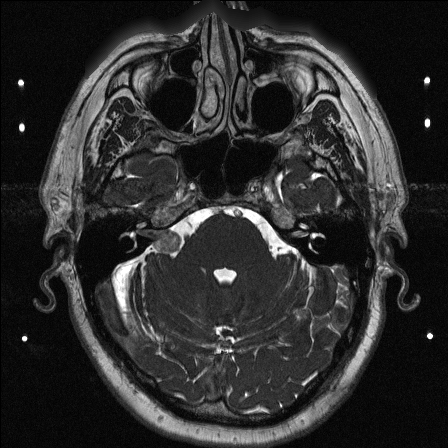
Axial MRI of the head at 1.5 T in a 54-year-old male patient, acquired for Gamma Knife radiosurgery planning. The patient's right is on the left of the image.
Slice 19 of 80, high-resolution T2-weighted (CISS) (1.5 mm spacing, numbered from below).
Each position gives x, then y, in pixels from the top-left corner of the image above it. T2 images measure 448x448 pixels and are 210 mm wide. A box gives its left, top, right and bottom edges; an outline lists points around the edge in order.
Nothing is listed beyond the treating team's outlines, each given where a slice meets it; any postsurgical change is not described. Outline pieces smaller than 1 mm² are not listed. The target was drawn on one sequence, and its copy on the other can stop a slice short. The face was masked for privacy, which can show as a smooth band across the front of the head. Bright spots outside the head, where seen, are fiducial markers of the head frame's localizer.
Vestibular schwannoma on the right, box {"x1": 139, "y1": 229, "x2": 181, "y2": 253}. On this slice it is 20 mm along its longest axis and 11 mm across. Its signal is lower than that of CSF on this sequence.
The right cochlea: box {"x1": 136, "y1": 222, "x2": 147, "y2": 229}.
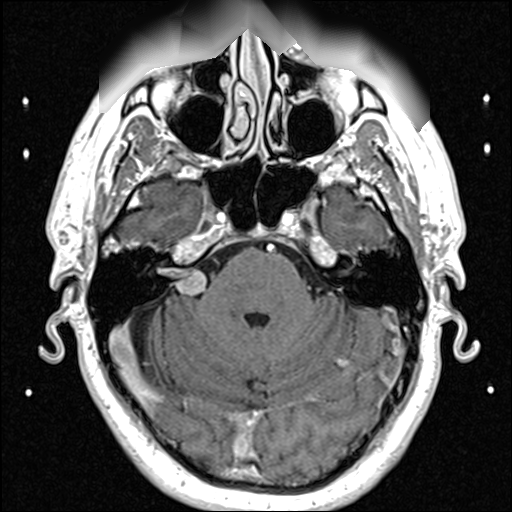
T1-weighted with contrast image at about the same level (slice 38 of 120).
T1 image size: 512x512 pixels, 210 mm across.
Schwannoma, box {"x1": 158, "y1": 268, "x2": 206, "y2": 296}. On this slice it is 20 mm along its longest axis and 11 mm across. It is bright after contrast.
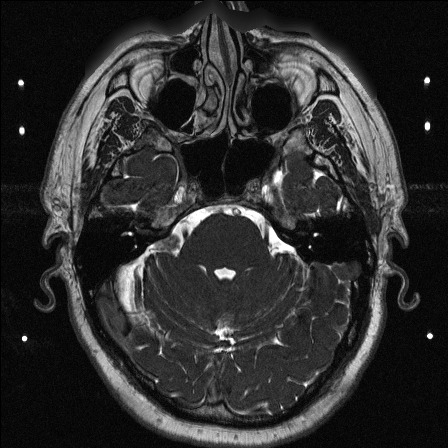
Slice 20 of 80, high-resolution T2-weighted (CISS).
Schwannoma, box {"x1": 156, "y1": 233, "x2": 180, "y2": 251}. On this slice it is 11 mm along its longest axis and 9 mm across. Its signal is lower than that of CSF on this sequence.
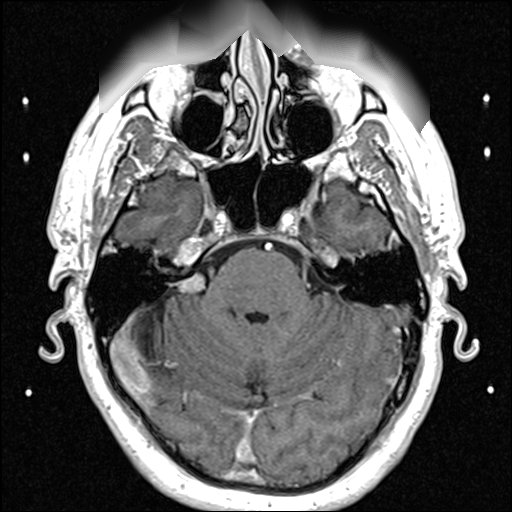
T1-weighted with contrast image at about the same level (slice 39 of 120).
Schwannoma, box {"x1": 179, "y1": 274, "x2": 205, "y2": 293}. On this slice it is 11 mm along its longest axis and 7.1 mm across. It enhances strongly and fairly evenly.
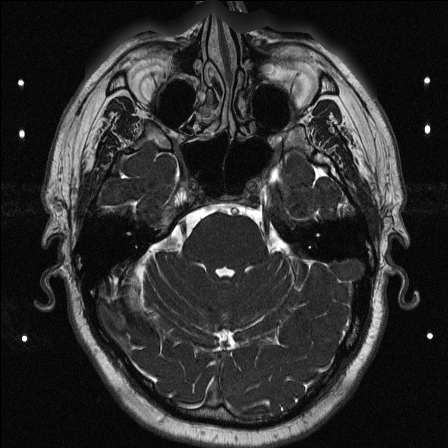
Slice 21 of 80, high-resolution T2-weighted (CISS).
Schwannoma, box {"x1": 160, "y1": 236, "x2": 176, "y2": 247}. On this slice it is 8 mm along its longest axis and 4.7 mm across.
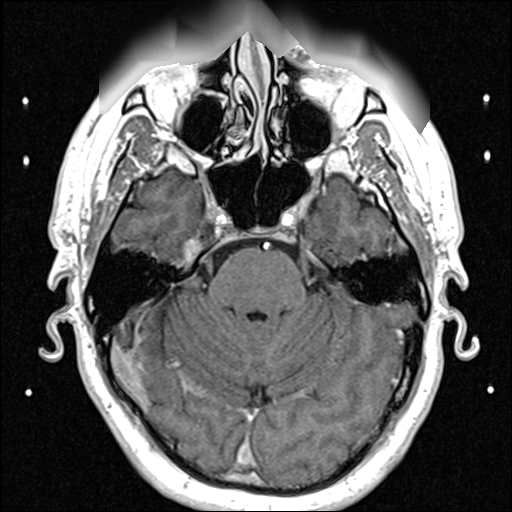
T1-weighted with contrast image at about the same level (slice 40 of 120).
Schwannoma, box {"x1": 183, "y1": 277, "x2": 200, "y2": 288}. On this slice it is 7.3 mm along its longest axis and 4.1 mm across. The tumor's outline ends on this slice.
Largest axial size 20 x 11 mm, craniocaudal extent 10 mm, volume 0.84 cm³ (from the T1 outlines on all slices).
Over all slices, the tumor's outline comes within 1 mm of the cochlea's.